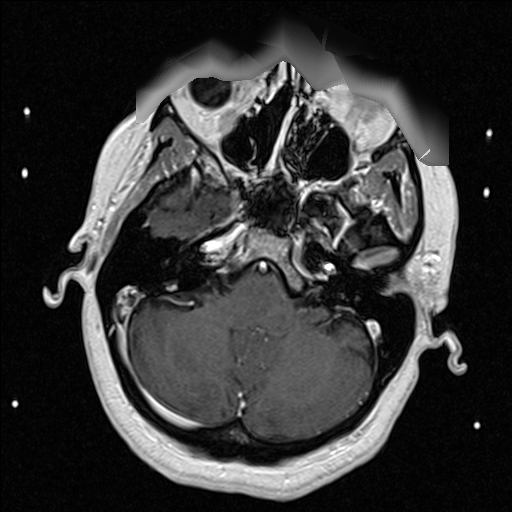
Stereotactic planning MRI (1.5 T), axial, 54-year-old woman. Standard radiological display.
Contrast-enhanced T1-weighted, slice 38 of 120 (counted upward, 1.5 mm apart).
FINDINGS:
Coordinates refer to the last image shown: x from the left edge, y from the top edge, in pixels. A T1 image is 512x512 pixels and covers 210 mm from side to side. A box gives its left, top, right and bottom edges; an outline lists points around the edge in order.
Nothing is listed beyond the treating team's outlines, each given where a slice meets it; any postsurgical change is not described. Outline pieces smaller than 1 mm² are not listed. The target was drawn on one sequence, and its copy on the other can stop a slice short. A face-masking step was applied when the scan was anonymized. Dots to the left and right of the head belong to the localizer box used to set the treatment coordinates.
The right cochlea: box left=189, top=253, right=195, bottom=258.
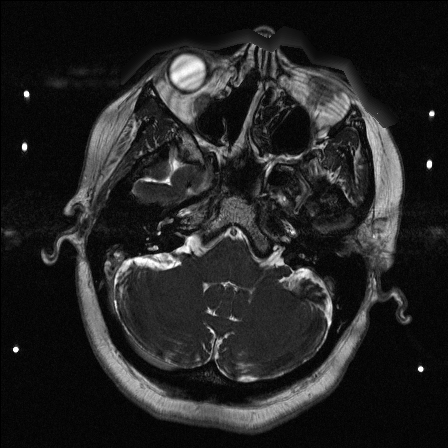
Nearly the same level, heavily T2-weighted 3D CISS, slice 22/80.
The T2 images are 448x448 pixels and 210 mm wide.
The right cochlea: box left=168, top=219, right=173, bottom=223.
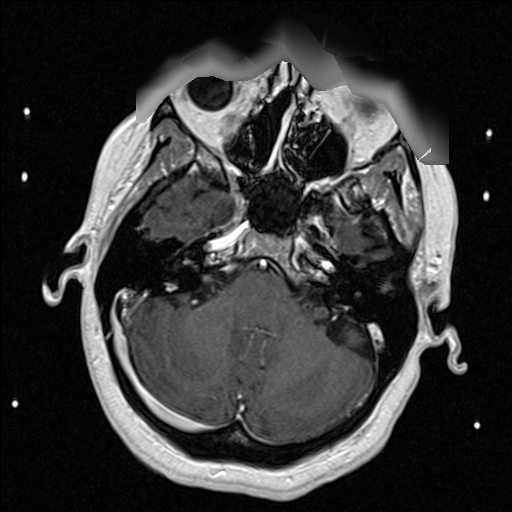
Slice 39 of 120, contrast-enhanced T1-weighted.
Right vestibular schwannoma: 2 parts, box left=204, top=276, right=209, bottom=280; box left=184, top=260, right=190, bottom=264. The lesion enhances. This slice clips the lower edge of the tumor.
The right cochlea: 2 parts, box left=182, top=250, right=191, bottom=257; box left=191, top=252, right=195, bottom=257.
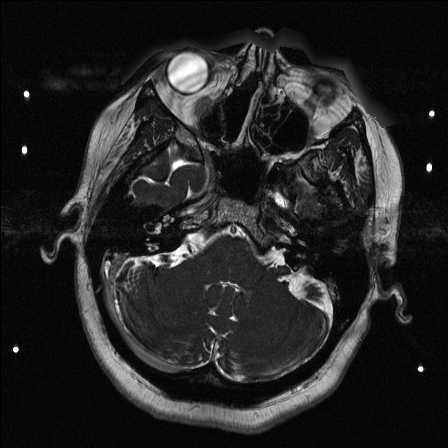
Nearly the same level, heavily T2-weighted 3D CISS, slice 23/80.
The right cochlea: 2 parts, box left=163, top=215, right=170, bottom=222; box left=171, top=218, right=174, bottom=222.
Impression:
These levels pass through the lower part of the tumor, which is 7.5 mm tall in all.
The shortest distance from the tumor to the cochlea, over all slices, is 1.3 mm.